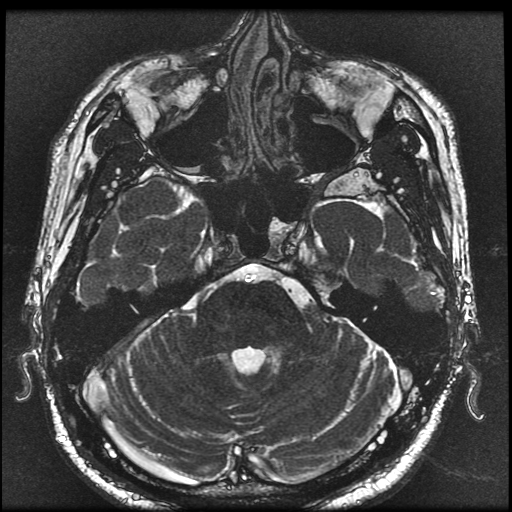
Axial 1.5 T MRI through the temporal bones and posterior fossa of a male patient; standard radiological display.
Heavily T2-weighted 3D FIESTA image, slice 50/64 from the bottom; slice spacing 0.5 mm.
Findings:
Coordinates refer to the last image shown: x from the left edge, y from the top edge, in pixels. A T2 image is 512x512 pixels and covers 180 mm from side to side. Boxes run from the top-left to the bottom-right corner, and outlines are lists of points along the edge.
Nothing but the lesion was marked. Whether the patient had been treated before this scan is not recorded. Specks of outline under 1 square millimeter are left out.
Left vestibular schwannoma: outline (301,311), (301,317), (305,323), (308,323), (308,322), (313,323), (315,320), (319,319), (321,316), (323,316), (322,309), (318,308), (315,305), (306,305), (305,308). Longest in-plane diameter 8 mm, perpendicular width 6.7 mm. Compared with the bright fluid it appears gray.
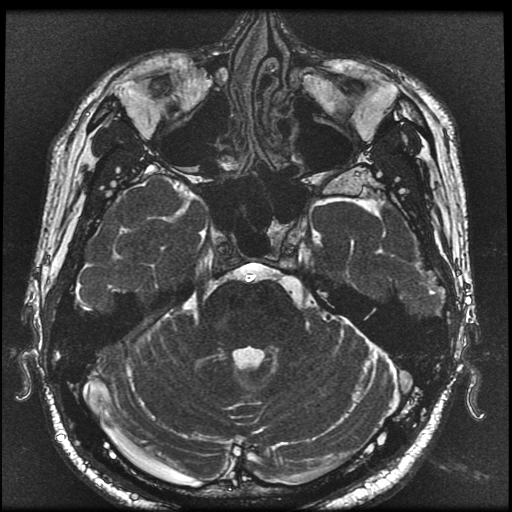
Slice 52 of 64.
Tumor: box (x1=301 y1=306 x2=318 y2=321). Longest in-plane diameter 6.7 mm, perpendicular width 4.7 mm.
Summary:
These levels pass through the upper part of a left vestibular schwannoma that spans 12 mm from bottom to top.